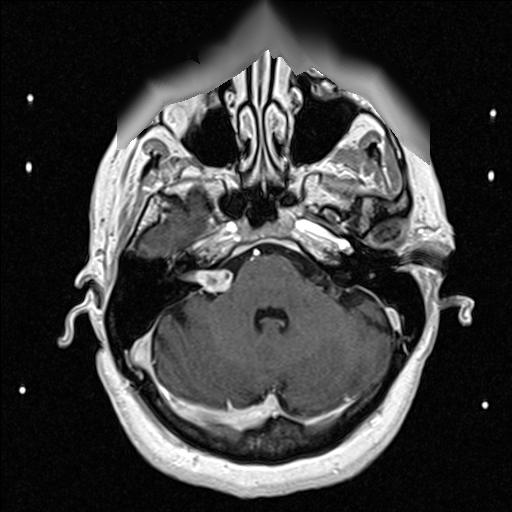
Axial MRI of the head at 1.5 T in a 58-year-old woman, acquired for Gamma Knife radiosurgery planning. The patient's right is on the left of the image.
Contrast-enhanced T1-weighted 3D gradient-echo image, slice 39/120 from the bottom; slice spacing 1.5 mm.
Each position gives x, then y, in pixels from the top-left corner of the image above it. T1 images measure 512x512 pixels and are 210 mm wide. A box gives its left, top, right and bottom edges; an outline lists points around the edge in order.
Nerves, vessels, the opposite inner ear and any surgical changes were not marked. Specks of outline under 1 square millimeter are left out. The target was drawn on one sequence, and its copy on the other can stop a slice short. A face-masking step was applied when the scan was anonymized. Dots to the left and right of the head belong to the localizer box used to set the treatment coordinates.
Right acoustic neuroma (vestibular schwannoma): box (x1=181 y1=270 x2=232 y2=292). On this slice it is 21 mm along its longest axis and 9 mm across. Enhancement is heterogeneous, with some poorly enhancing parts.
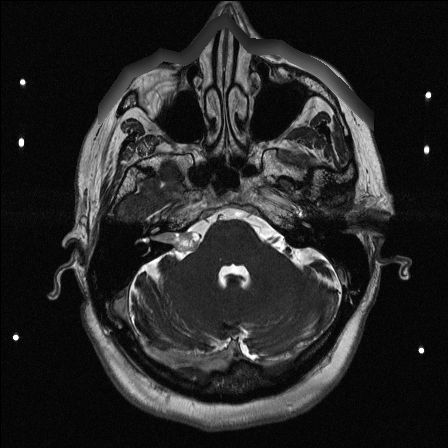
Nearly the same level, heavily T2-weighted 3D CISS, slice 23/80.
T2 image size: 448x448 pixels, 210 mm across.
Schwannoma, box (x1=155 y1=232 x2=200 y2=252). On this slice it is 21 mm along its longest axis and 9 mm across.
Largest axial size 21 x 9 mm, craniocaudal extent 9 mm, volume 0.71 cm³ (from the T1 outlines on all slices).